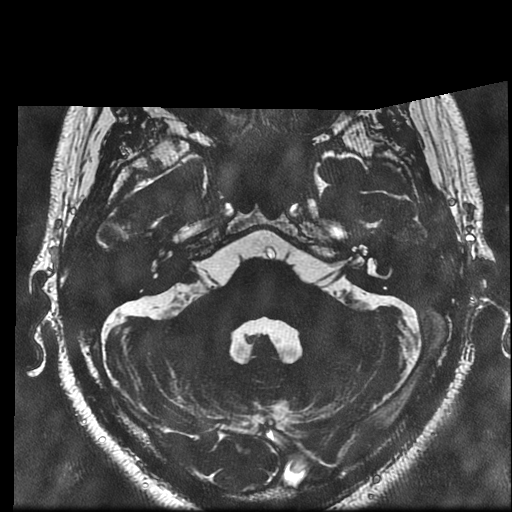
Axial 1.5 T MRI through the temporal bones and posterior fossa of a male patient; standard radiological display. The slices are somewhat oblique; heights and depths follow the stack.
High-resolution T2-weighted (FIESTA), slice 22 of 56 (counted upward, 0.5 mm apart).
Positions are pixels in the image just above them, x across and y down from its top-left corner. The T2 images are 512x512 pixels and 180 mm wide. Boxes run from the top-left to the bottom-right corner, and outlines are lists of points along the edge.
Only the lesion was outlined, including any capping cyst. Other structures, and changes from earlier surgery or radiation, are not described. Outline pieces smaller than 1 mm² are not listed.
There is a right-sided vestibular schwannoma, outline (165,262), (164,270), (167,272), (168,276), (170,276), (172,279), (179,281), (179,282), (183,282), (183,283), (197,283), (199,279), (192,272), (190,264), (184,259), (182,259), (181,257), (172,256). On this slice it is 14 mm along its longest axis and 8.2 mm across. Its signal is lower than that of CSF on this sequence.
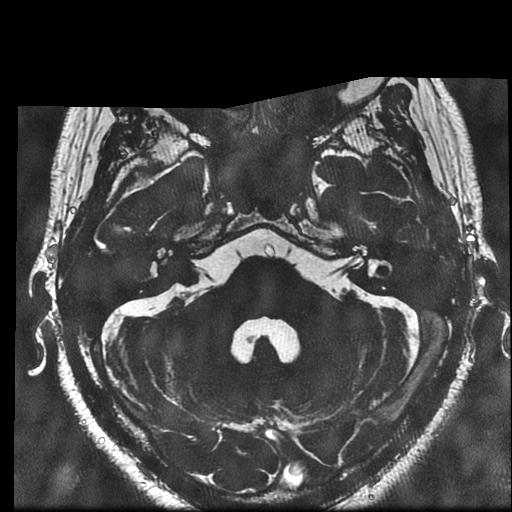
Slice 24 of 56.
Tumor: outline (166,263), (165,266), (166,273), (169,277), (173,279), (175,283), (185,285), (187,287), (192,287), (200,283), (200,277), (196,274), (196,267), (188,259), (184,257), (172,258), (170,261). On this slice it is 14 mm along its longest axis and 9.5 mm across. Compared with the bright fluid it appears gray.
These levels pass through the lower part of the tumor, which is 8 mm tall in all.